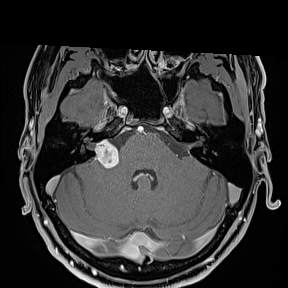
Routine clinical MRI of the inner ear region (axial, 3 T), man; right side of the patient on the left.
Contrast-enhanced T1-weighted, slice 26 of 44 (counted upward, 1 mm apart).
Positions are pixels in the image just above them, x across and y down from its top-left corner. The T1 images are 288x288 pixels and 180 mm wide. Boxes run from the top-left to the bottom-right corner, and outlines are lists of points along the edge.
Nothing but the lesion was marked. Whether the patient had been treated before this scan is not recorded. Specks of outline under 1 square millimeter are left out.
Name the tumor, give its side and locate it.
Right vestibular schwannoma (acoustic neuroma): box left=95, top=138, right=119, bottom=169. On this slice it is 20 mm along its longest axis and 15 mm across. It enhances and is brighter than brain.
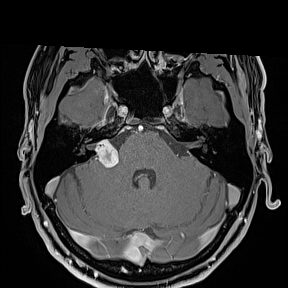
1 mm higher: slice 27/44.
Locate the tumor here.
Tumor: box left=95, top=139, right=119, bottom=168. On this slice it is 19 mm along its longest axis and 15 mm across.
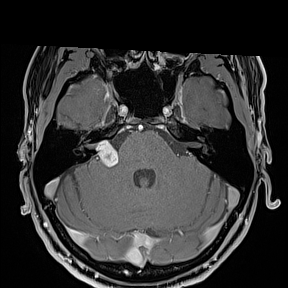
1 mm higher: slice 28/44.
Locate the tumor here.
Tumor: box left=96, top=140, right=119, bottom=168. On this slice it is 19 mm along its longest axis and 13 mm across.
The tumor is at its widest on slice 26: 20 x 15 mm. Over all slices it is 14 mm tall, with a volume of 1.9 cm³.